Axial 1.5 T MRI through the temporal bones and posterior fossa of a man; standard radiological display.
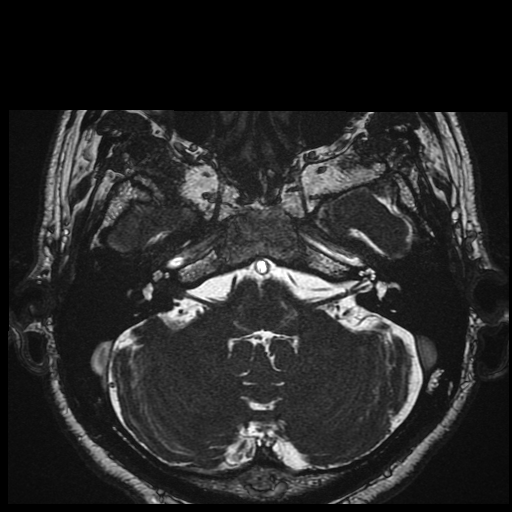
Heavily T2-weighted 3D FIESTA, slice 34 of 64 (counted upward, 0.5 mm apart).
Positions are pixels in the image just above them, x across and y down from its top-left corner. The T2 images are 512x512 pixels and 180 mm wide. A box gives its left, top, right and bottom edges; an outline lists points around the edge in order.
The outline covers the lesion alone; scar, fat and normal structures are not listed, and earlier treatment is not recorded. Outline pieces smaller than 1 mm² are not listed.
On the patient's right side there is a vestibular schwannoma (acoustic neuroma): box x1=158, y1=278, x2=185, y2=299. It measures 11 x 5.6 mm on this slice (longest diameter and the width at right angles to it). Its signal is lower than that of CSF on this sequence.
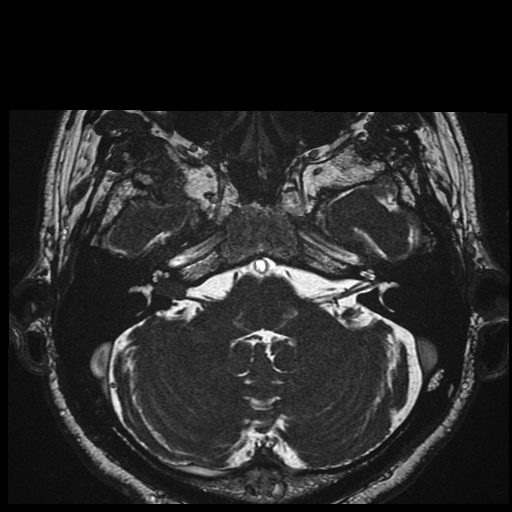
1 mm higher: slice 36/64.
The tumor on this image: box x1=155, y1=276, x2=188, y2=300. It measures 12 x 8.1 mm on this slice (longest diameter and the width at right angles to it). Its signal is lower than that of CSF on this sequence.
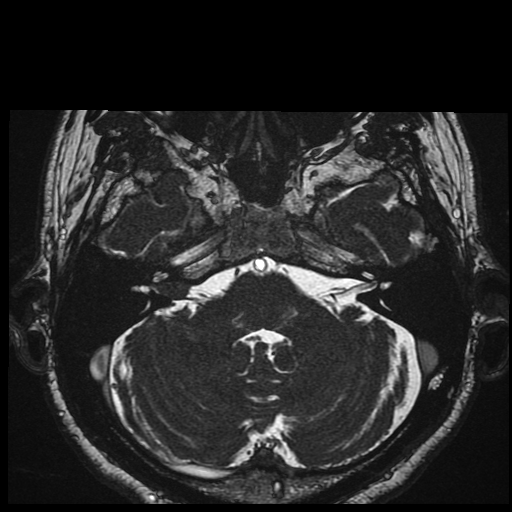
1 mm higher: slice 38/64.
The tumor on this image: box x1=157, y1=281, x2=190, y2=300. It measures 12 x 6.8 mm on this slice (longest diameter and the width at right angles to it). Its signal is lower than that of CSF on this sequence.
These levels pass through the lower part of a right vestibular schwannoma (acoustic neuroma) that spans 5.5 mm from bottom to top.